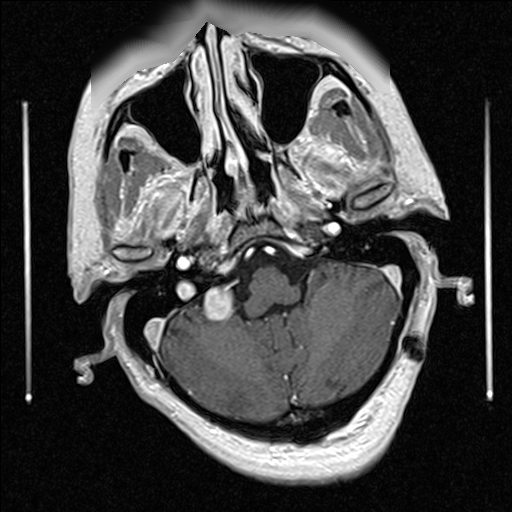
66-year-old female patient. Axial 1.5 T MRI through the skull base and posterior fossa, done to plan Gamma Knife treatment; right side of the patient on the left.
T1-weighted with contrast image, slice 26/120 from the bottom; slice spacing 1.5 mm.
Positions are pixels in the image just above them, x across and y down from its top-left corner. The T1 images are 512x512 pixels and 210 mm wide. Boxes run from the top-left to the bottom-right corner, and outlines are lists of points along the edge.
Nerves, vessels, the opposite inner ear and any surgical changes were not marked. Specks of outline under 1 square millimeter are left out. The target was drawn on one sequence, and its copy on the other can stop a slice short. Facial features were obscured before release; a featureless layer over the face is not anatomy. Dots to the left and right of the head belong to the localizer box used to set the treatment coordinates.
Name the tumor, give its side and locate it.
Vestibular schwannoma (acoustic neuroma) on the right, outline [226, 321], [210, 320], [204, 313], [205, 295], [211, 288], [220, 288], [228, 290], [231, 297], [232, 307], [230, 318]. On this slice it is 15 mm along its longest axis and 13 mm across. The lesion enhances fairly homogeneously.
This level passes through the lower part of the tumor, which is 21 mm tall in all.